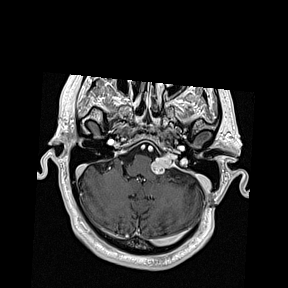
Routine clinical MRI of the inner ear region (axial, 1.5 T), male patient; right side of the patient on the left.
Contrast-enhanced T1-weighted, slice 31 of 120 (counted upward, 1.5 mm apart).
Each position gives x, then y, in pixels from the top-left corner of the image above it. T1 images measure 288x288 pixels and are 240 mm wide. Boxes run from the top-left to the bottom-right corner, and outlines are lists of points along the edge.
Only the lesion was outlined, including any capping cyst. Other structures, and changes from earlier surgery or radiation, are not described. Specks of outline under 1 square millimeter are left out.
Left vestibular schwannoma: box {"x1": 151, "y1": 154, "x2": 173, "y2": 175}. It measures 21 x 16 mm on this slice (longest diameter and the width at right angles to it). The lesion enhances.
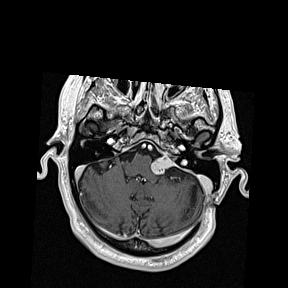
1.5 mm higher: slice 32/120.
The tumor on this image: box {"x1": 150, "y1": 155, "x2": 175, "y2": 175}. It measures 21 x 16 mm on this slice (longest diameter and the width at right angles to it). The lesion enhances.
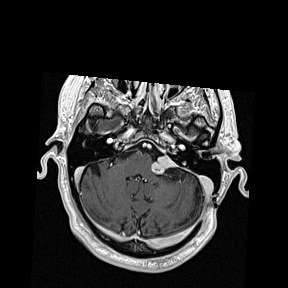
1.5 mm higher: slice 33/120.
The tumor on this image: box {"x1": 151, "y1": 155, "x2": 179, "y2": 175}. It measures 24 x 16 mm on this slice (longest diameter and the width at right angles to it).
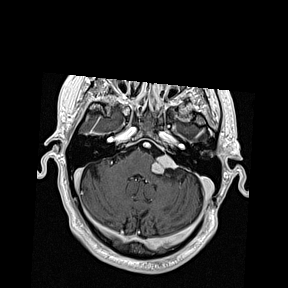
1.5 mm higher: slice 34/120.
The tumor on this image: box {"x1": 151, "y1": 155, "x2": 178, "y2": 175}. It measures 23 x 16 mm on this slice (longest diameter and the width at right angles to it).
These levels pass through the lower part of a left vestibular schwannoma that spans 30 mm from bottom to top.